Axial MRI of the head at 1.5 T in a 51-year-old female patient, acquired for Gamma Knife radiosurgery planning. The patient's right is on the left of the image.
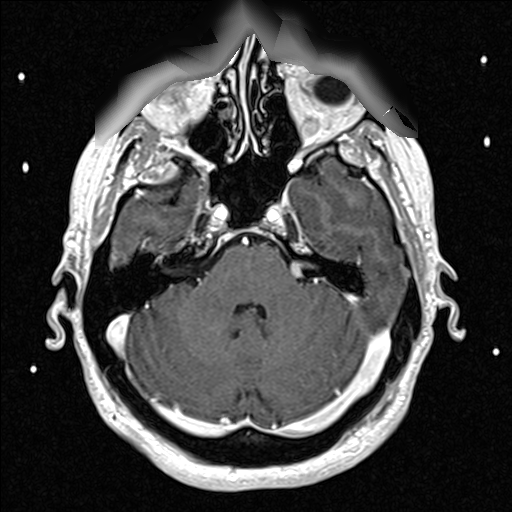
Contrast-enhanced T1-weighted, slice 40 of 120 (counted upward, 1.5 mm apart).
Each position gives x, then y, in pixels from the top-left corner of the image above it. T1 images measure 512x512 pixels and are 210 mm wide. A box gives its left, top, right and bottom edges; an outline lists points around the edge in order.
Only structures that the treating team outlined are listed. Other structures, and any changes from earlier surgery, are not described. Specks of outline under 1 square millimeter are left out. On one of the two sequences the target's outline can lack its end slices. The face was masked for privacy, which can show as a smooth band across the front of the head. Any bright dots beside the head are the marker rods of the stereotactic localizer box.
There is a left-sided vestibular schwannoma, box {"x1": 290, "y1": 262, "x2": 303, "y2": 278}. It measures 7 x 5.9 mm on this slice (longest diameter and the width at right angles to it). It is bright after contrast.
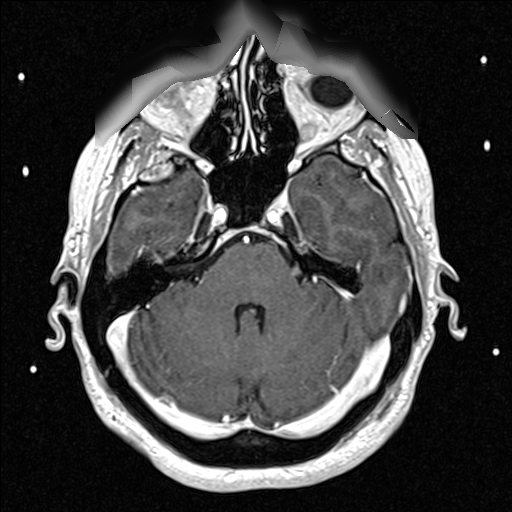
Next slice up, contrast-enhanced T1-weighted (41 of 120).
Tumor: box {"x1": 292, "y1": 267, "x2": 300, "y2": 275}. It measures 3.2 x 2.5 mm on this slice (longest diameter and the width at right angles to it). It enhances and is brighter than brain. The tumor's outline ends on this slice.
These levels pass through the upper part of the tumor, which is 9 mm tall in all.